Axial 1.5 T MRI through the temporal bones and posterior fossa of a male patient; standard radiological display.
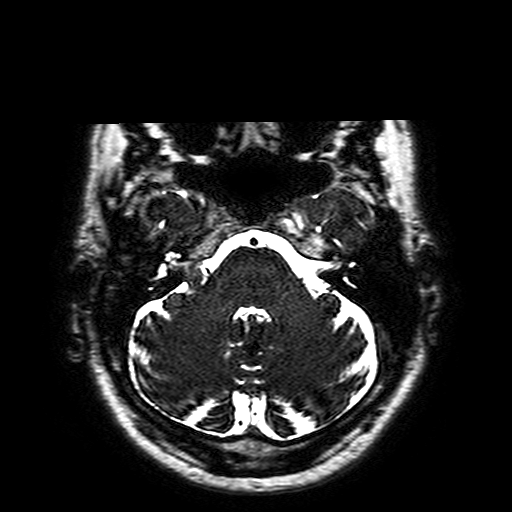
High-resolution T2-weighted (DRIVE), slice 41 of 72 (counted upward, 0.6 mm apart).
FINDINGS:
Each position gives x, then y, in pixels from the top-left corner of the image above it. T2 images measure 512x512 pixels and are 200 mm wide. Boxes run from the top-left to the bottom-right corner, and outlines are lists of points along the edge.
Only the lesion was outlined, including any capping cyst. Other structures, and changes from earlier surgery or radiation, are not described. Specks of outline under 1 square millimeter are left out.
Right acoustic neuroma (vestibular schwannoma): box left=180, top=268, right=202, bottom=288. On this slice it is 9.7 mm along its longest axis and 7.8 mm across. Compared with the bright fluid it appears gray.
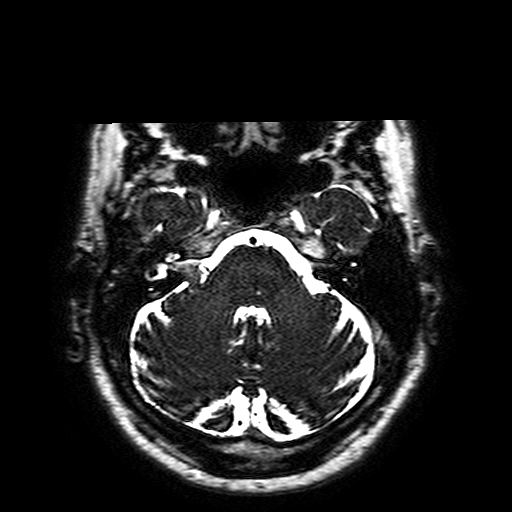
Slice 43 of 72.
The tumor on this image: box left=179, top=264, right=200, bottom=286. On this slice it is 9.7 mm along its longest axis and 7.6 mm across. Its signal is lower than that of CSF on this sequence.
Impression:
These levels pass through the middle part of the tumor, which is 7.2 mm tall in all.